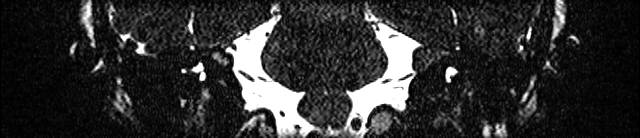
Coronal MRI of the internal auditory canals at 1.5 T in a woman, from routine clinical care. The patient's right is on the left of the image. These are multiplanar reformats.
Thin-slice T2-weighted, slice 43 of 68 (counted from the front, 0.4 mm apart).
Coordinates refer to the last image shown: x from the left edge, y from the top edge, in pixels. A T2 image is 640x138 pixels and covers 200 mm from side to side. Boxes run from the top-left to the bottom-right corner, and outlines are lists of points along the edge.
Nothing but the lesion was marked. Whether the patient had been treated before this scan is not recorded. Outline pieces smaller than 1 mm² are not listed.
There is a left-sided vestibular schwannoma (acoustic neuroma), box x1=412, y1=47, x2=451, y2=70. It measures 13 x 8.2 mm on this slice (longest diameter and the width at right angles to it). Its signal is lower than that of CSF on this sequence.
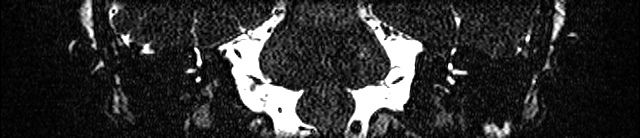
1.2 mm further back: slice 46/68.
The tumor on this image: box x1=416, y1=49, x2=451, y2=66. It measures 11 x 5.4 mm on this slice (longest diameter and the width at right angles to it). It is darker than the cerebrospinal fluid.
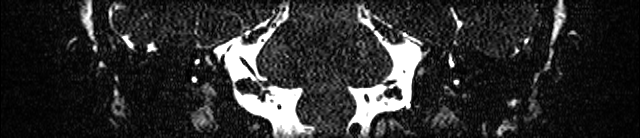
1.2 mm further back: slice 49/68.
The tumor on this image: box x1=421, y1=51, x2=449, y2=63. It measures 9.5 x 3.2 mm on this slice (longest diameter and the width at right angles to it).
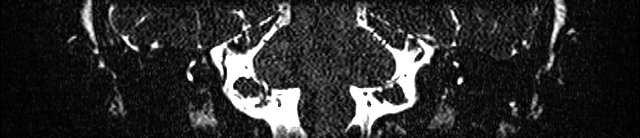
1.2 mm further back: slice 52/68.
The tumor on this image: box x1=440, y1=51, x2=445, y2=55. It measures 1.8 x 1.7 mm on this slice (longest diameter and the width at right angles to it). This is the most posterior slice with a tumor outline.
These levels pass through the back part of the tumor, which measures 13 mm from front to back in all.